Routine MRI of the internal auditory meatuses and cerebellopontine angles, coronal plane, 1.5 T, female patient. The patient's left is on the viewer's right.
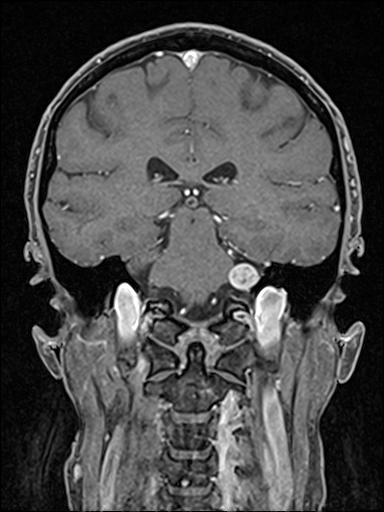
Slice 24 of 36, post-gadolinium T1-weighted (0.9 mm spacing, numbered from anterior to posterior).
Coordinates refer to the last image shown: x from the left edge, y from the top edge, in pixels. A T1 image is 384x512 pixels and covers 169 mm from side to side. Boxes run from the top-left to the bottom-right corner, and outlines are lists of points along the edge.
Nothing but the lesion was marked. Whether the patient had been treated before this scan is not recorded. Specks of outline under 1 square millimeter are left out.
On the patient's left side there is a vestibular schwannoma (acoustic neuroma): box (x1=228 y1=263 x2=261 y2=291). It measures 15 x 13 mm on this slice (longest diameter and the width at right angles to it). The lesion enhances.
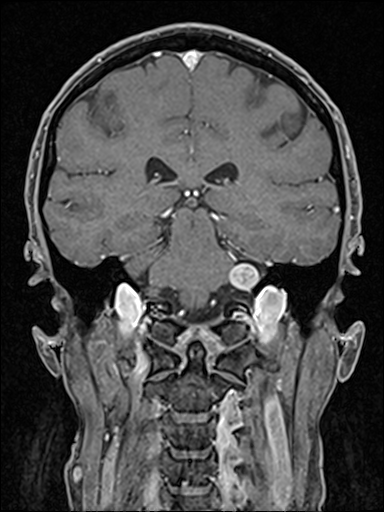
Slice 25 of 36, 0.9 mm further back.
Tumor: box (x1=228 y1=263 x2=261 y2=291). It measures 15 x 13 mm on this slice (longest diameter and the width at right angles to it). It is bright after contrast.
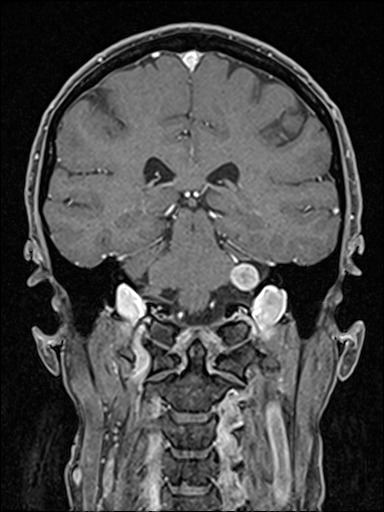
Slice 26 of 36, 0.9 mm further back.
Tumor: box (x1=229 y1=263 x2=260 y2=291). It measures 14 x 13 mm on this slice (longest diameter and the width at right angles to it). It is bright after contrast.
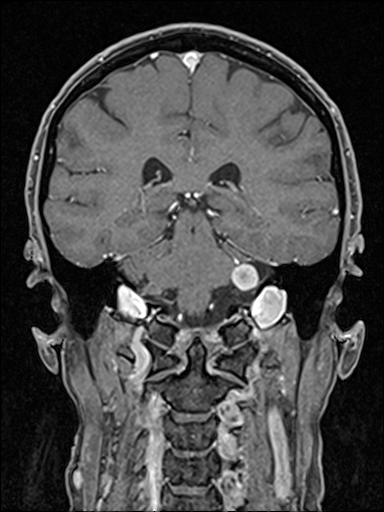
Slice 27 of 36, 0.9 mm further back.
Tumor: box (x1=230 y1=263 x2=259 y2=291). It measures 13 x 12 mm on this slice (longest diameter and the width at right angles to it). The lesion enhances.
These levels pass through the middle part of a left vestibular schwannoma (acoustic neuroma) that spans 16 mm from front to back.